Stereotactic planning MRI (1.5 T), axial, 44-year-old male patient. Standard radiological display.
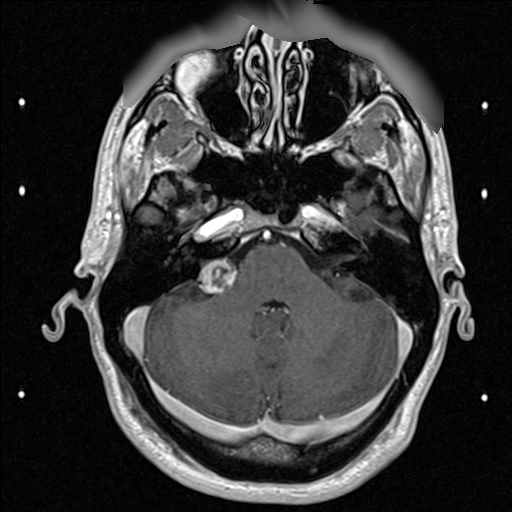
T1-weighted with contrast, slice 43 of 120 (counted upward, 1.5 mm apart).
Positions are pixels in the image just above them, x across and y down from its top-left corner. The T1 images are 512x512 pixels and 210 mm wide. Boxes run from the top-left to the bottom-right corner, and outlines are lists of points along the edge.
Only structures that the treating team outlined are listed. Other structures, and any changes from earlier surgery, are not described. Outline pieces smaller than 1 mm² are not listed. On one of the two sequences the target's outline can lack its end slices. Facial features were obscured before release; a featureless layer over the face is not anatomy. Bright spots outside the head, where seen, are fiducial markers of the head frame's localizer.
On the patient's right side there is an acoustic neuroma (vestibular schwannoma): box {"x1": 200, "y1": 259, "x2": 237, "y2": 294}. It measures 16 x 13 mm on this slice (longest diameter and the width at right angles to it). The enhancement is patchy, and part of the lesion stays darker.
The right cochlea: box {"x1": 181, "y1": 246, "x2": 191, "y2": 255}.
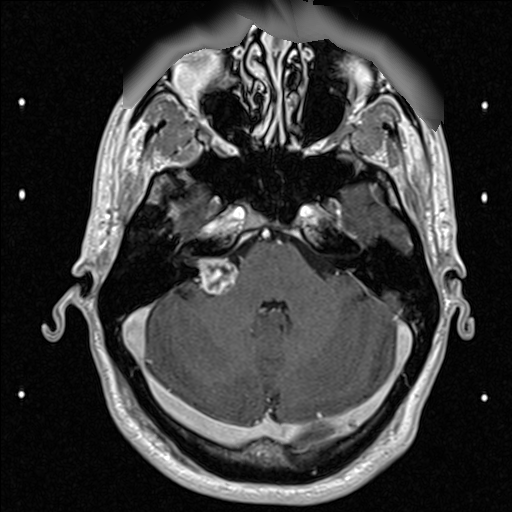
T1-weighted with contrast, one slice higher (44/120).
Schwannoma, box {"x1": 198, "y1": 258, "x2": 238, "y2": 295}. It measures 18 x 16 mm on this slice (longest diameter and the width at right angles to it). The enhancement is patchy, and part of the lesion stays darker.
The right cochlea: box {"x1": 181, "y1": 247, "x2": 193, "y2": 256}.
These levels pass through the middle part of the tumor, which is 20 mm tall in all.
At their closest over all slices, the outlines of the tumor and the cochlea are 3.7 mm apart.